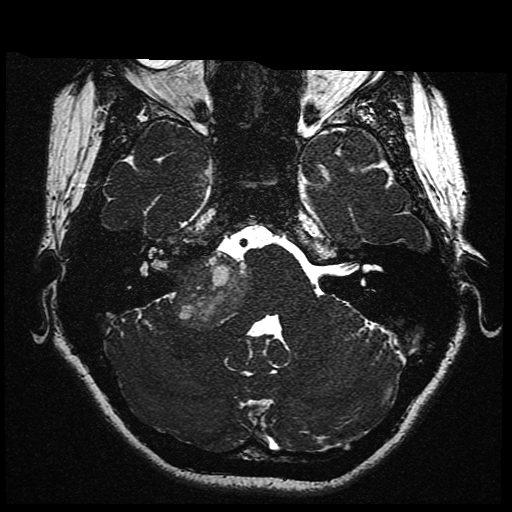
Axial 1.5 T MRI through the temporal bones and posterior fossa of a woman; standard radiological display.
FIESTA, slice 51 of 96 (counted upward, 0.4 mm apart).
FINDINGS:
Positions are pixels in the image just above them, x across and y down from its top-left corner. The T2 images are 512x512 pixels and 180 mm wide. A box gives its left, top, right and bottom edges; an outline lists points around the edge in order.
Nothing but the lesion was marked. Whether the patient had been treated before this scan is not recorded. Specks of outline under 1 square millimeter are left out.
On the patient's right side there is an acoustic neuroma (vestibular schwannoma): outline (x=249, y=262), (x=216, y=252), (x=192, y=262), (x=169, y=263), (x=167, y=275), (x=176, y=284), (x=172, y=300), (x=173, y=316), (x=185, y=326), (x=195, y=329), (x=215, y=328), (x=236, y=316), (x=243, y=309), (x=249, y=292). On this slice it is 33 mm along its longest axis and 29 mm across. Compared with the bright fluid it appears gray.
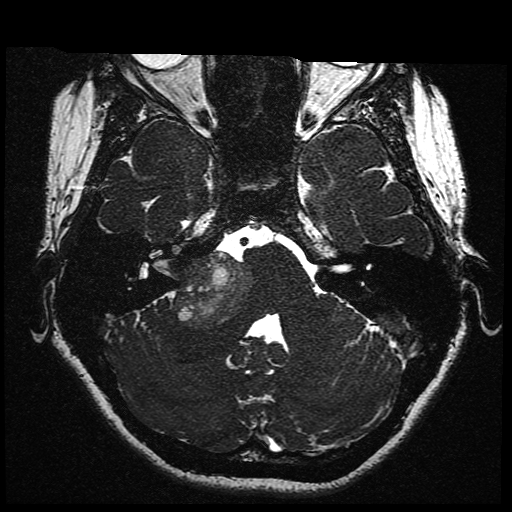
Slice 54 of 96.
Schwannoma, outline (x=251, y=264), (x=238, y=261), (x=227, y=251), (x=205, y=251), (x=192, y=259), (x=169, y=261), (x=171, y=274), (x=179, y=280), (x=179, y=290), (x=173, y=298), (x=173, y=315), (x=177, y=323), (x=194, y=331), (x=204, y=331), (x=239, y=316), (x=252, y=289). On this slice it is 33 mm along its longest axis and 30 mm across. It is darker than the cerebrospinal fluid.
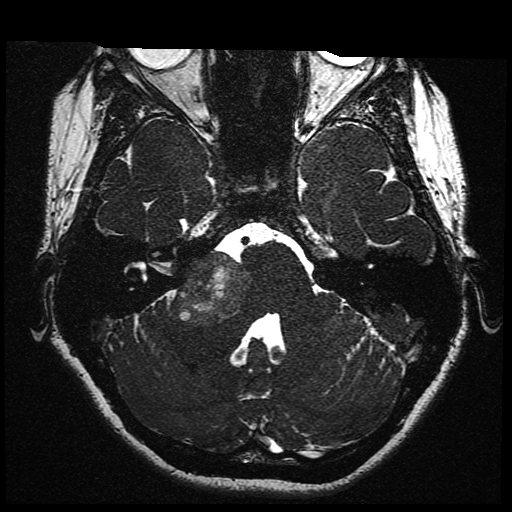
Slice 57 of 96.
Schwannoma, outline (x=252, y=272), (x=227, y=252), (x=207, y=252), (x=200, y=259), (x=174, y=260), (x=171, y=272), (x=179, y=280), (x=179, y=291), (x=170, y=304), (x=171, y=317), (x=189, y=325), (x=213, y=325), (x=235, y=316), (x=252, y=290). On this slice it is 32 mm along its longest axis and 28 mm across. It is darker than the cerebrospinal fluid.
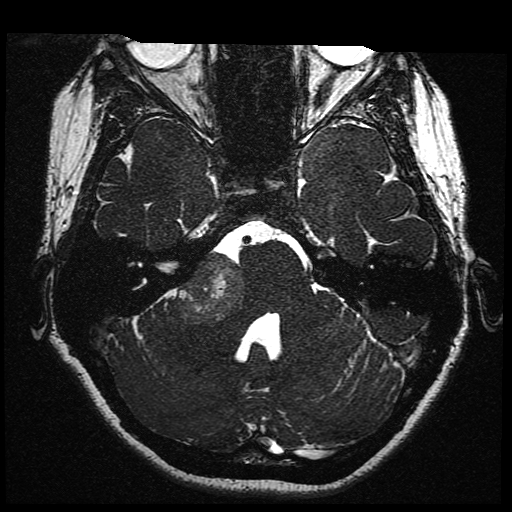
Slice 60 of 96.
Schwannoma, outline (x=207, y=253), (x=196, y=267), (x=193, y=278), (x=179, y=287), (x=177, y=302), (x=180, y=314), (x=187, y=323), (x=199, y=327), (x=216, y=327), (x=226, y=318), (x=239, y=313), (x=243, y=305), (x=244, y=282), (x=238, y=264), (x=223, y=253). On this slice it is 28 mm along its longest axis and 23 mm across. It is darker than the cerebrospinal fluid.
Impression:
These levels pass through the middle part of the tumor, which is 33 mm tall in all.